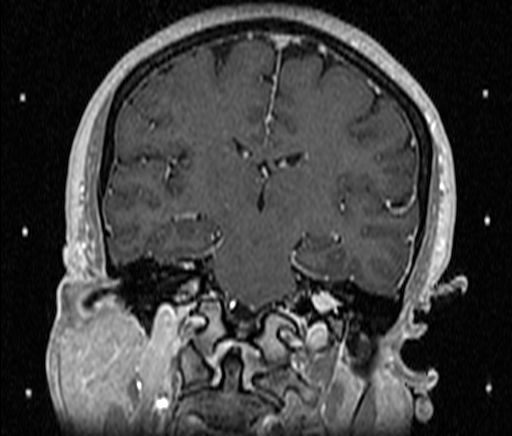
Stereotactic planning MRI (1.5 T), 62-year-old female patient, reformatted in the coronal plane from axial slices. Superior is up; the patient's left is on the viewer's right.
Coronal view, contrast-enhanced T1-weighted.
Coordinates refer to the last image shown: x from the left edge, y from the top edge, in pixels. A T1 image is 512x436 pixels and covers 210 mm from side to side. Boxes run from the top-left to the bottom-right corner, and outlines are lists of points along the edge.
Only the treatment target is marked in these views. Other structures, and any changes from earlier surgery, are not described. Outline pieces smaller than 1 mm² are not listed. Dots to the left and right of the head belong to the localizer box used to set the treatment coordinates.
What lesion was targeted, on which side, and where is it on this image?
Vestibular schwannoma on the left, box left=310, top=288, right=340, bottom=313. It measures 12 mm from side to side and 10 mm from top to bottom in this plane. It enhances and is brighter than brain.
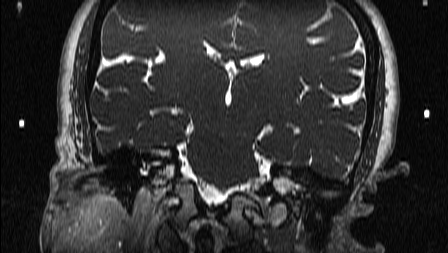
High-resolution T2-weighted (CISS), same coronal plane.
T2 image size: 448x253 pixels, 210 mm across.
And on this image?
Schwannoma, box left=271, top=173, right=297, bottom=195. It measures 12 mm from side to side and 10 mm from top to bottom in this plane.
Overall extent on T1: 13 mm transverse, 13 mm anteroposterior, 12 mm craniocaudal. Volume 0.75 cm³.